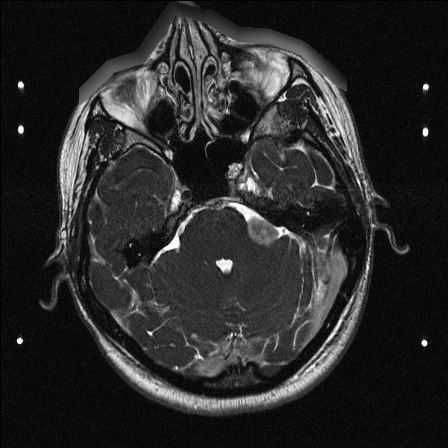
MRI through the posterior fossa, axial plane, 1.5 T. 42-year-old woman; planning study for stereotactic radiosurgery. Anterior is up and the patient's left is on the viewer's right.
High-resolution T2-weighted (CISS) image, slice 31/80 from the bottom; slice spacing 1.5 mm.
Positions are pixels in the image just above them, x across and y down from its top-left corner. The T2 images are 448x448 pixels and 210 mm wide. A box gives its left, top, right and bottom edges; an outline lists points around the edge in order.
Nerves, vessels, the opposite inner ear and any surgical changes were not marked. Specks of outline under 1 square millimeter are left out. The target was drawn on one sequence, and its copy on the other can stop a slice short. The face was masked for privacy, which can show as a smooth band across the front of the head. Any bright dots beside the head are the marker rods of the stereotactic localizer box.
There is a left-sided vestibular schwannoma, outline (276, 240), (271, 245), (261, 245), (255, 243), (249, 236), (247, 231), (248, 225), (250, 220), (253, 219), (263, 219), (275, 227), (278, 230). It measures 16 x 12 mm on this slice (longest diameter and the width at right angles to it). It is darker than the cerebrospinal fluid.
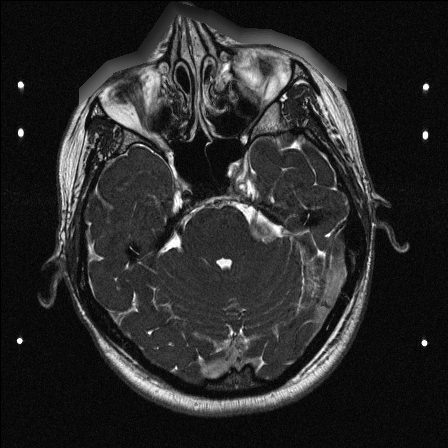
Next slice up, high-resolution T2-weighted (CISS) (32 of 80).
The tumor on this image: outline (249, 229), (253, 222), (261, 223), (271, 227), (275, 234), (275, 236), (254, 238). It measures 13 x 7.5 mm on this slice (longest diameter and the width at right angles to it).
These levels pass through the upper part of the tumor, which is 15 mm tall in all.